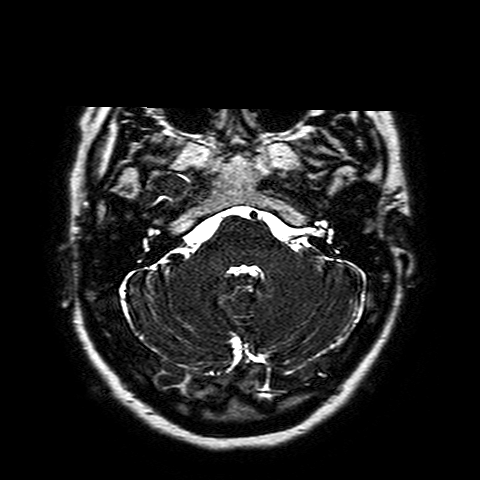
Routine clinical MRI of the inner ear region (axial, 1.5 T), female patient; right side of the patient on the left.
High-resolution T2-weighted (DRIVE), slice 25 of 55 (counted upward, 0.6 mm apart).
Findings:
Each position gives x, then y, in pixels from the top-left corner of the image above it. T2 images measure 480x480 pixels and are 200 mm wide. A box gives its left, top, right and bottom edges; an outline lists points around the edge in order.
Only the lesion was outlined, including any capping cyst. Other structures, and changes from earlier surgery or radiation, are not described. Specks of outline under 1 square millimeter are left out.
On the patient's right side there is a vestibular schwannoma (acoustic neuroma): outline (154, 239), (155, 244), (157, 244), (159, 246), (163, 246), (163, 247), (168, 247), (168, 248), (176, 248), (176, 247), (181, 246), (184, 243), (184, 241), (181, 238), (157, 237). On this slice it is 13 mm along its longest axis and 4.8 mm across. Compared with the bright fluid it appears gray. This slice clips the lower edge of the tumor.
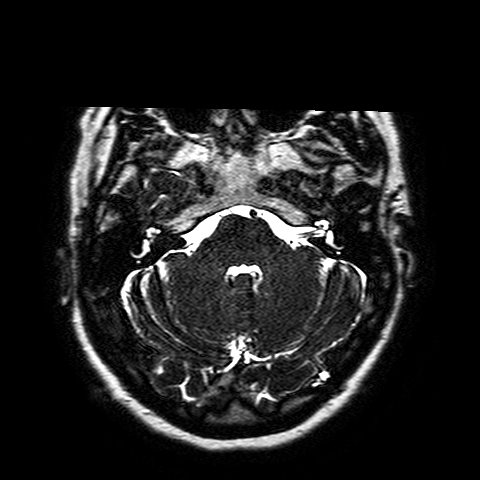
1.2 mm higher: slice 27/55.
Schwannoma, outline (155, 238), (156, 246), (159, 249), (165, 249), (165, 250), (180, 249), (186, 243), (184, 240), (182, 240), (181, 238), (179, 238), (177, 236), (159, 236), (159, 235), (157, 235), (157, 238). On this slice it is 13 mm along its longest axis and 6.5 mm across.
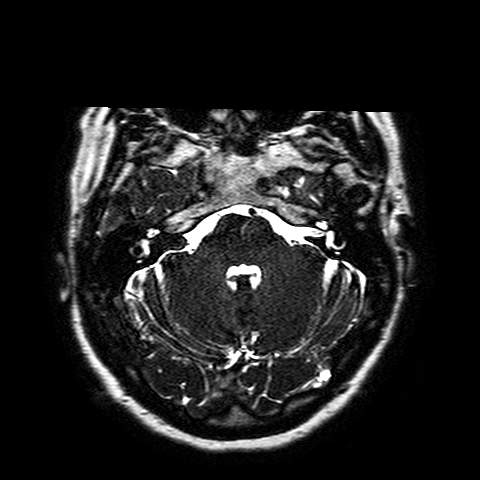
1.2 mm higher: slice 29/55.
Schwannoma, outline (153, 238), (154, 242), (163, 251), (181, 250), (186, 245), (186, 240), (182, 236), (178, 236), (178, 235), (161, 235), (161, 233), (159, 233), (155, 238). On this slice it is 14 mm along its longest axis and 7.7 mm across.
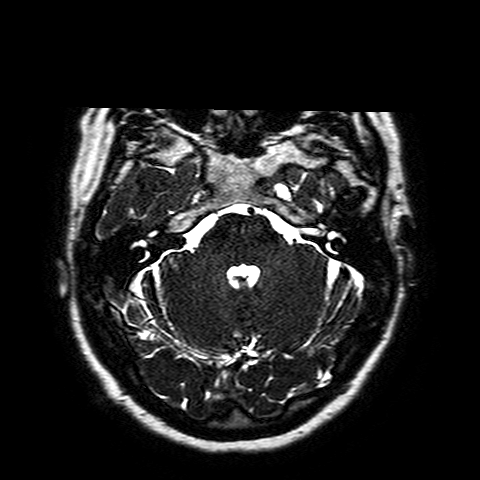
1.2 mm higher: slice 31/55.
Schwannoma, outline (153, 238), (153, 245), (157, 249), (169, 249), (169, 250), (180, 249), (180, 248), (183, 248), (186, 244), (185, 238), (180, 235), (161, 235), (161, 236), (156, 236), (156, 238). On this slice it is 14 mm along its longest axis and 7.4 mm across. Its signal is lower than that of CSF on this sequence.
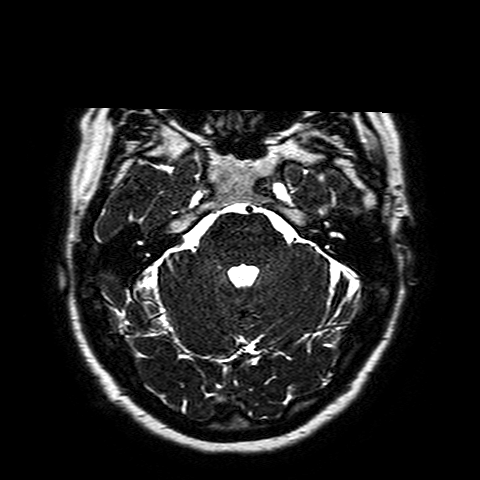
1.2 mm higher: slice 33/55.
Schwannoma, outline (160, 237), (161, 242), (169, 242), (171, 244), (177, 244), (177, 246), (180, 246), (183, 243), (183, 238), (181, 236), (164, 235), (164, 236). On this slice it is 9.8 mm along its longest axis and 4.4 mm across. This is the highest slice with a tumor outline.
IMPRESSION:
Largest axial size 14 x 7.7 mm, craniocaudal extent 5.4 mm, volume 0.33 cm³ (from the T2 outlines on all slices).